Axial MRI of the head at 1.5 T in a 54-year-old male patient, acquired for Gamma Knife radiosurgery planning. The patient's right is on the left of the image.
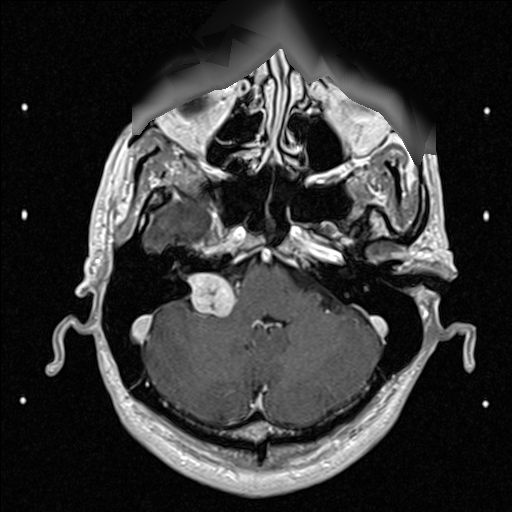
Slice 45 of 120, T1-weighted with contrast (1.5 mm spacing, numbered from below).
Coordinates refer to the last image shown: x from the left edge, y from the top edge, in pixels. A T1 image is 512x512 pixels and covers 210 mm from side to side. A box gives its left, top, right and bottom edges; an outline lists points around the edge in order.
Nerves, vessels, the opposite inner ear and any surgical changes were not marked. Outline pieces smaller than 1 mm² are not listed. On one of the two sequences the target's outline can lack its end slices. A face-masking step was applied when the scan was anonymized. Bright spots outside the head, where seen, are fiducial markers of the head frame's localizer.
Right vestibular schwannoma: outline (x=188, y=277), (x=196, y=274), (x=218, y=276), (x=225, y=281), (x=234, y=298), (x=234, y=305), (x=228, y=316), (x=223, y=317), (x=197, y=311), (x=190, y=296), (x=193, y=292), (x=187, y=282). It measures 23 x 17 mm on this slice (longest diameter and the width at right angles to it). It is bright after contrast.
Right cochlea: box x1=181, y1=266, x2=190, y2=271.
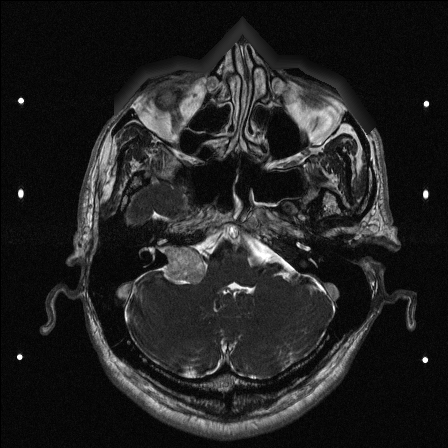
The matching high-resolution T2-weighted (CISS) slice (26 of 80).
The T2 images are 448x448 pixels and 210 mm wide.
Schwannoma, outline (x=201, y=281), (x=195, y=284), (x=176, y=280), (x=172, y=278), (x=167, y=267), (x=169, y=260), (x=164, y=253), (x=165, y=249), (x=171, y=247), (x=184, y=247), (x=195, y=252), (x=203, y=262), (x=205, y=268), (x=205, y=275). It measures 23 x 16 mm on this slice (longest diameter and the width at right angles to it). It is darker than the cerebrospinal fluid.
Right cochlea: box x1=158, y1=239, x2=167, y2=244.
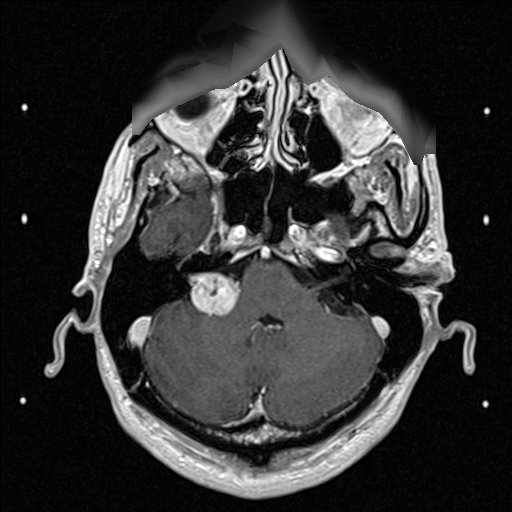
Next slice up, T1-weighted with contrast (46 of 120).
Schwannoma, outline (x=190, y=277), (x=208, y=273), (x=217, y=275), (x=232, y=283), (x=238, y=294), (x=238, y=300), (x=233, y=308), (x=228, y=314), (x=223, y=316), (x=199, y=310), (x=191, y=300), (x=193, y=288), (x=190, y=283). It measures 22 x 17 mm on this slice (longest diameter and the width at right angles to it). It enhances and is brighter than brain.
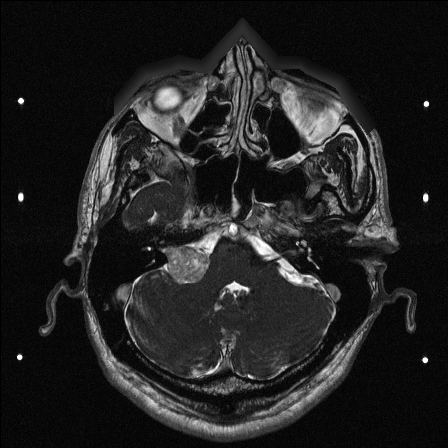
The matching high-resolution T2-weighted (CISS) slice (27 of 80).
Schwannoma, outline (x=202, y=279), (x=195, y=283), (x=173, y=278), (x=167, y=269), (x=168, y=260), (x=165, y=254), (x=166, y=249), (x=175, y=246), (x=187, y=247), (x=199, y=252), (x=205, y=259), (x=207, y=265), (x=206, y=273). It measures 22 x 17 mm on this slice (longest diameter and the width at right angles to it).
Right cochlea: box x1=160, y1=241, x2=164, y2=243.
Right vestibular schwannoma, 23 x 17 mm at its widest on T1, 20 mm craniocaudally; volume 3.0 cm³.
The shortest distance from the tumor to the cochlea, over all slices, is 2.3 mm.